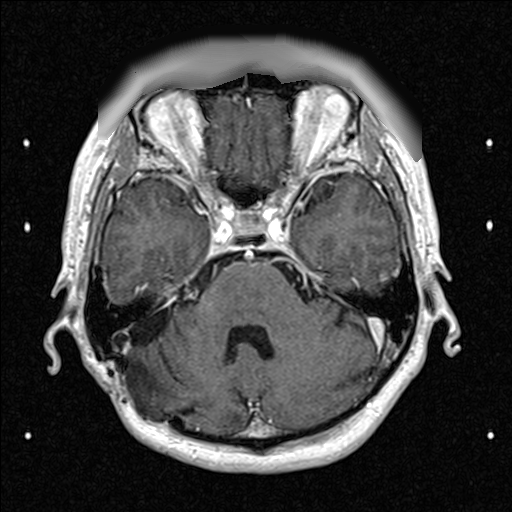
59-year-old female patient. Axial 1.5 T MRI through the skull base and posterior fossa, done to plan Gamma Knife treatment; right side of the patient on the left.
Slice 41 of 120, contrast-enhanced T1-weighted (1.5 mm spacing, numbered from below).
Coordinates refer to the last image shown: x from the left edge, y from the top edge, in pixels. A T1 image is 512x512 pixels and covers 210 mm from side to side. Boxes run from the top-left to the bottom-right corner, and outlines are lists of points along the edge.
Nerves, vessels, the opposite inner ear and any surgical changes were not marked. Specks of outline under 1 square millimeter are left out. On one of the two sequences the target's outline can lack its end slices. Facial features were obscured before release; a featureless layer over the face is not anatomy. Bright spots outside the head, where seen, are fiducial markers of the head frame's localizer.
On the patient's right side there is an acoustic neuroma (vestibular schwannoma): box {"x1": 184, "y1": 290, "x2": 198, "y2": 300}. It measures 6.7 x 3.4 mm on this slice (longest diameter and the width at right angles to it). It enhances and is brighter than brain.
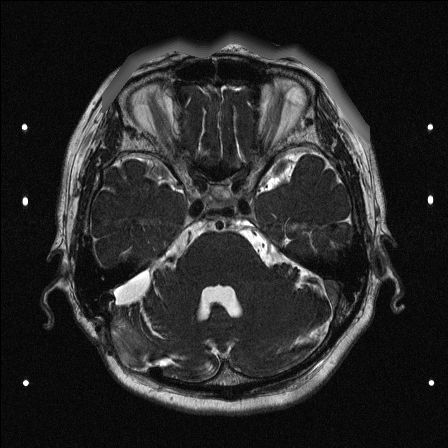
Nearly the same level, high-resolution T2-weighted (CISS), slice 43/80.
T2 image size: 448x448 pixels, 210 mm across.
The tumor on this image: box {"x1": 164, "y1": 255, "x2": 175, "y2": 263}. It measures 6 x 3.2 mm on this slice (longest diameter and the width at right angles to it).
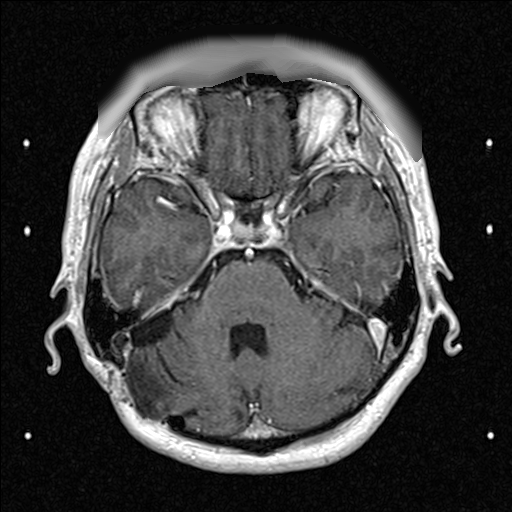
Contrast-enhanced T1-weighted, one slice higher (42/120).
The tumor on this image: box {"x1": 191, "y1": 291, "x2": 200, "y2": 299}. It measures 3.7 x 2.6 mm on this slice (longest diameter and the width at right angles to it). This slice clips the upper edge of the tumor.
These levels pass through the upper part of the tumor, which is 12 mm tall in all.